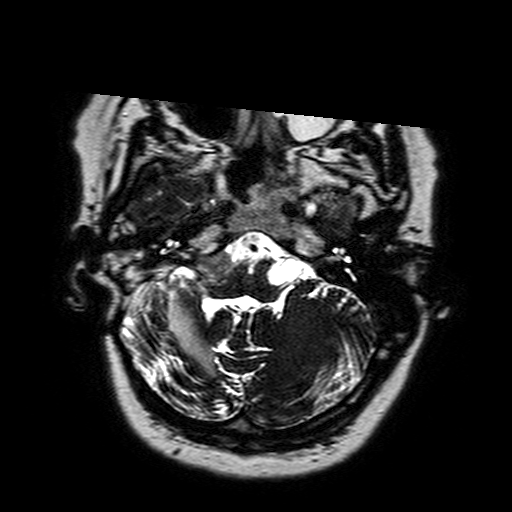
Axial MRI of the internal auditory canals at 1.5 T in a woman, from routine clinical care. The patient's right is on the left of the image.
High-resolution T2-weighted (DRIVE), slice 32 of 72 (counted upward, 0.6 mm apart).
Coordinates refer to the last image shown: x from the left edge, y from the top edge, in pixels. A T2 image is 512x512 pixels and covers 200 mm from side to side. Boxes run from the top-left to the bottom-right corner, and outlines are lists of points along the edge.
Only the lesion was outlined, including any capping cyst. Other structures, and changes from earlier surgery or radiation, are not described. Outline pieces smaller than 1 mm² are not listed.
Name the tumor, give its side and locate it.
On the patient's right side there is a vestibular schwannoma: box {"left": 191, "top": 251, "right": 231, "bottom": 283}. Longest in-plane diameter 17 mm, perpendicular width 16 mm. Compared with the bright fluid it appears gray.
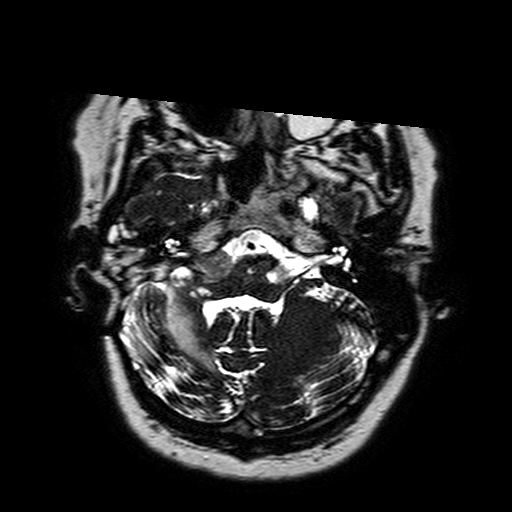
1.2 mm higher: slice 34/72.
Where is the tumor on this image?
Tumor: box {"left": 190, "top": 248, "right": 231, "bottom": 285}. Longest in-plane diameter 18 mm, perpendicular width 18 mm.
These levels pass through the lower part of a right vestibular schwannoma that spans 20 mm from bottom to top.